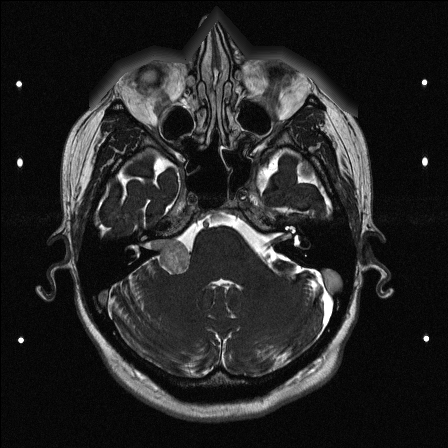
MRI through the posterior fossa, axial plane, 1.5 T. 48-year-old woman; planning study for stereotactic radiosurgery. Anterior is up and the patient's left is on the viewer's right.
Slice 33 of 80, high-resolution T2-weighted (CISS) (1.5 mm spacing, numbered from below).
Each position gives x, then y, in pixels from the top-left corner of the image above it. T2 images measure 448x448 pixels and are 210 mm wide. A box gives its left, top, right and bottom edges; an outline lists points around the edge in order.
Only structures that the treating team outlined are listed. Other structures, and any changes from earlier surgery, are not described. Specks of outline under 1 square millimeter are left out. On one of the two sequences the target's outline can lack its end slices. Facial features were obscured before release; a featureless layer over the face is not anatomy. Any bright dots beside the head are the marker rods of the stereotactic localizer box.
Vestibular schwannoma on the right, outline (189, 269), (180, 275), (173, 274), (161, 267), (158, 261), (160, 251), (151, 248), (150, 245), (151, 242), (156, 240), (177, 239), (186, 247), (191, 255). Longest in-plane diameter 22 mm, perpendicular width 15 mm. It is darker than the cerebrospinal fluid.
Cochlea on the right, box [141, 236, 147, 241].
This level passes through the middle part of a right vestibular schwannoma that spans 14 mm from bottom to top.
At their closest over all slices, the outlines of the tumor and the cochlea are 1.9 mm apart.